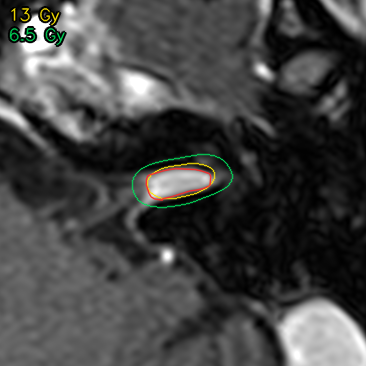
Close-up axial MR images (50 mm field) with the lines of a single-session Gamma Knife plan; 54-year-old female patient, patient's left on the viewer's right.
Lower level, contrast-enhanced T1-weighted.
FINDINGS:
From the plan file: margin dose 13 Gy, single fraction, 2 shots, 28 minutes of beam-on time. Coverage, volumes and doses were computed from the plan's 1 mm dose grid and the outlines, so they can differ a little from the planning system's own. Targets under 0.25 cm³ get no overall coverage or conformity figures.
The red line is the outline of the target, a left vestibular schwannoma. The yellow line is the prescription isodose, 13 Gy, and the green line is half of it, 6.5 Gy. On this slice about 96% of the target is inside the prescription isodose.
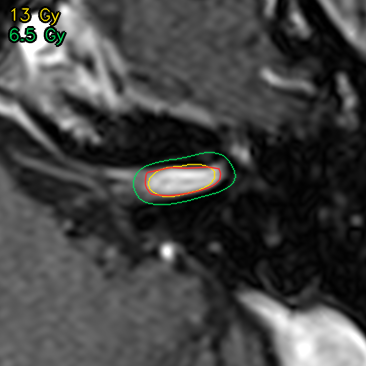
Level of the largest cross-section, contrast-enhanced T1-weighted.
On this slice about 88% of the target is inside the prescription isodose.
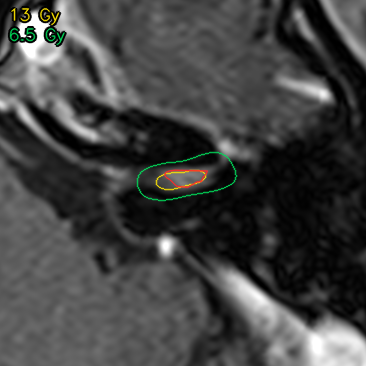
Upper level, contrast-enhanced T1-weighted.
On this slice about 86% of the target is inside the prescription isodose.
Summary:
Target 0.09 cm³, highest grid dose ~23 Gy.